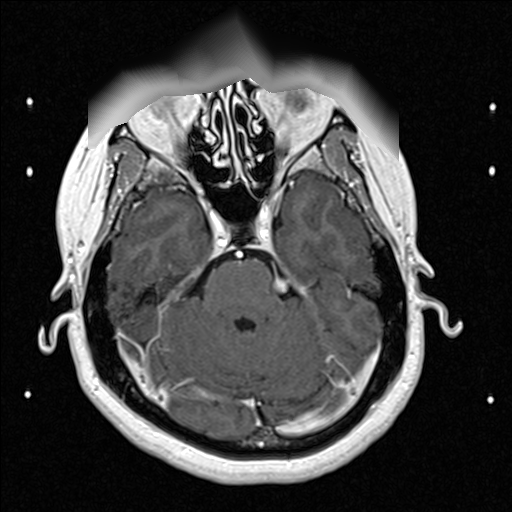
Axial MRI of the head at 1.5 T in a 58-year-old female patient, acquired for Gamma Knife radiosurgery planning. The patient's right is on the left of the image.
Slice 37 of 120, post-gadolinium T1-weighted (1.5 mm spacing, numbered from below).
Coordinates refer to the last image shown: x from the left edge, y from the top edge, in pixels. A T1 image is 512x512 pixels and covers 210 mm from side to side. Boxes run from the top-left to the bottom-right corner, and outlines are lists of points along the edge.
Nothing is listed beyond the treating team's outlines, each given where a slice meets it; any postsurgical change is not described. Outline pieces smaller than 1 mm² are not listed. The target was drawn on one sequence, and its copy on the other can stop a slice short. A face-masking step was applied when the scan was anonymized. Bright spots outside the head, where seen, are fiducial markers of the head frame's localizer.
There is a left-sided vestibular schwannoma, outline (x=273, y=282), (x=279, y=280), (x=284, y=281), (x=288, y=288), (x=286, y=292), (x=284, y=293), (x=275, y=291), (x=272, y=287). Longest in-plane diameter 6.7 mm, perpendicular width 5.4 mm. The lesion enhances.
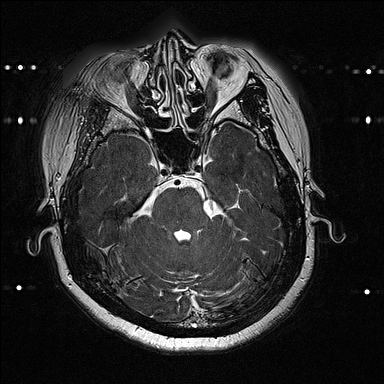
Thin-slice T2-weighted TSE image at about the same level (slice 24 of 40).
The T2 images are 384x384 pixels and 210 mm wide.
The tumor on this image: box x1=204, y1=202, x2=213, y2=210. Longest in-plane diameter 4.8 mm, perpendicular width 4 mm.
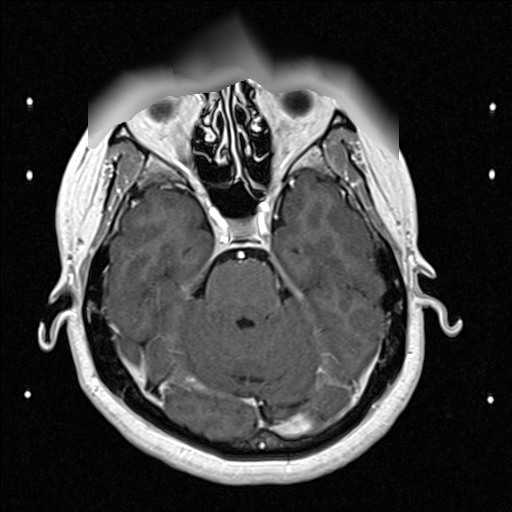
Next slice up, post-gadolinium T1-weighted (38 of 120).
The tumor on this image: box x1=276, y1=285, x2=280, y2=289. Longest in-plane diameter 1.5 mm, perpendicular width 1.2 mm. It is bright after contrast. This slice clips the upper edge of the tumor.
These levels pass through the upper part of a left vestibular schwannoma that spans 21 mm from bottom to top.